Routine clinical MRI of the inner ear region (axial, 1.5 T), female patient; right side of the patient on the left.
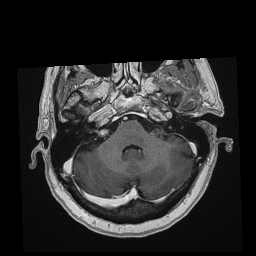
Contrast-enhanced T1-weighted image, slice 31/116 from the bottom; slice spacing 1.5 mm.
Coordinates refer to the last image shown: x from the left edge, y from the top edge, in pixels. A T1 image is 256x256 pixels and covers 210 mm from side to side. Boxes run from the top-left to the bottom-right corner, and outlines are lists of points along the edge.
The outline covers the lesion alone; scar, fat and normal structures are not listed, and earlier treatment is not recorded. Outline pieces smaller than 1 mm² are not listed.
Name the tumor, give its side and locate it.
On the patient's right side there is an acoustic neuroma (vestibular schwannoma): box [94, 128, 109, 138]. On this slice it is 12 mm along its longest axis and 9 mm across. This slice clips the lower edge of the tumor.
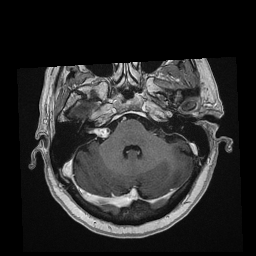
Slice 32 of 116, 1.5 mm higher.
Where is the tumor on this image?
Schwannoma, box [89, 127, 110, 138]. On this slice it is 18 mm along its longest axis and 10 mm across. The enhancement is patchy, and part of the lesion stays darker.
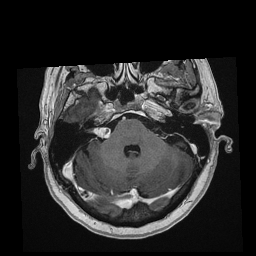
Slice 33 of 116, 1.5 mm higher.
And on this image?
Schwannoma, box [91, 127, 111, 139]. On this slice it is 17 mm along its longest axis and 11 mm across. Enhancement is heterogeneous, with some poorly enhancing parts.
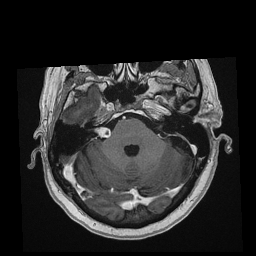
Slice 34 of 116, 1.5 mm higher.
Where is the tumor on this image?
Schwannoma, box [94, 126, 111, 138]. On this slice it is 15 mm along its longest axis and 10 mm across.
The tumor is at its widest on slice 32: 18 x 10 mm. Over all slices it is 9 mm tall, with a volume of 0.74 cm³.